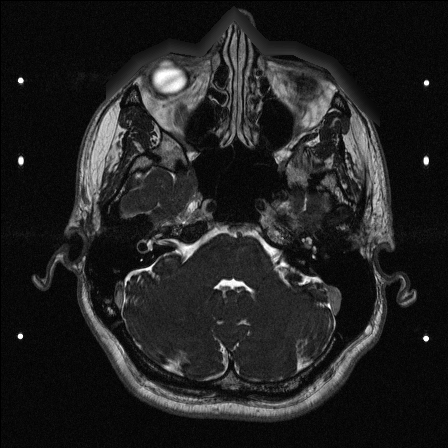
Axial MRI of the head at 1.5 T in a 44-year-old man, acquired for Gamma Knife radiosurgery planning. The patient's right is on the left of the image.
High-resolution T2-weighted (CISS), slice 29 of 80 (counted upward, 1.5 mm apart).
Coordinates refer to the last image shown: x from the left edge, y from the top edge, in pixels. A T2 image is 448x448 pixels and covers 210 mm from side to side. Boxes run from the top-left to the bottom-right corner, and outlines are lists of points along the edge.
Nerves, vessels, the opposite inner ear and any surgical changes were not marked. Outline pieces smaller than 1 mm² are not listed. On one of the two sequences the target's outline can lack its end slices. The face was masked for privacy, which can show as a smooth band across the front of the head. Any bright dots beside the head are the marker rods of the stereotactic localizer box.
The left cochlea: box {"left": 302, "top": 237, "right": 312, "bottom": 245}.
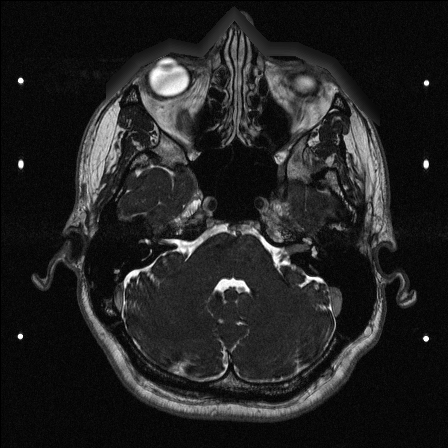
High-resolution T2-weighted (CISS), one slice higher (30/80).
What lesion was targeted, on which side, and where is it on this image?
On the patient's left side there is a vestibular schwannoma: outline [308,248], [307,250], [292,254], [289,253], [287,249], [288,247], [294,245], [301,245]. Longest in-plane diameter 9.9 mm, perpendicular width 4.2 mm.
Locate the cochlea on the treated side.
The left cochlea: box {"left": 303, "top": 237, "right": 312, "bottom": 245}.
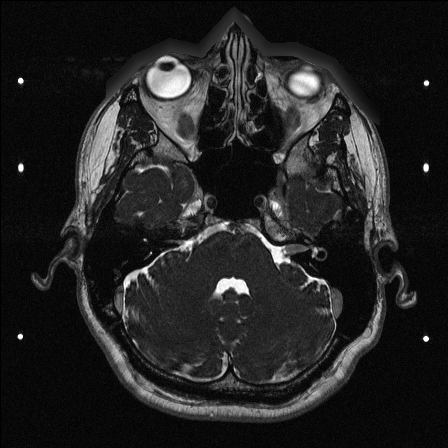
High-resolution T2-weighted (CISS), one slice higher (31/80).
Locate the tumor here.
The tumor on this image: outline [307,248], [306,250], [303,252], [291,255], [287,253], [285,250], [286,246], [291,244], [300,245]. Longest in-plane diameter 10 mm, perpendicular width 5.1 mm. Compared with the bright fluid it appears gray.
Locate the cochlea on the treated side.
The left cochlea: box {"left": 304, "top": 239, "right": 310, "bottom": 244}.
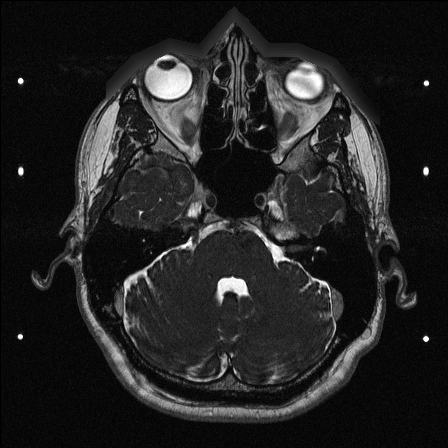
High-resolution T2-weighted (CISS), one slice higher (32/80).
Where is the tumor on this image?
The tumor on this image: box {"left": 286, "top": 245, "right": 303, "bottom": 252}. Longest in-plane diameter 7.7 mm, perpendicular width 3.3 mm.
These levels pass through the middle part of a left vestibular schwannoma that spans 6 mm from bottom to top.
At their closest over all slices, the outlines of the tumor and the cochlea are 1.8 mm apart.